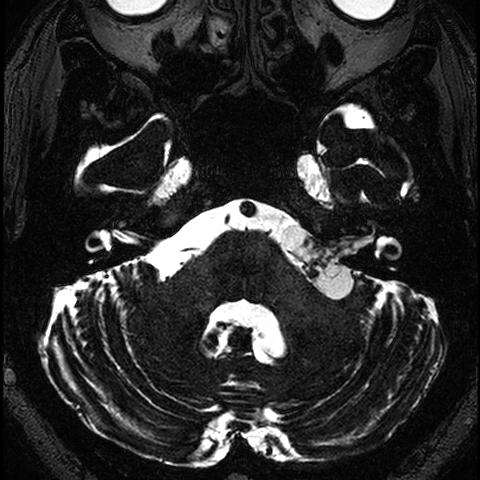
Routine MRI of the internal auditory meatuses and cerebellopontine angles, axial plane, 3 T, male patient. The patient's left is on the viewer's right.
Heavily T2-weighted image, slice 19/40 from the bottom; slice spacing 0.5 mm.
FINDINGS:
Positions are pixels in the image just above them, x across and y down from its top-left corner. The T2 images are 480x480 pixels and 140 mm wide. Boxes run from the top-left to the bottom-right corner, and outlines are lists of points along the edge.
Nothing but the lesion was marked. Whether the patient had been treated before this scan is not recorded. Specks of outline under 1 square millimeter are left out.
Vestibular schwannoma on the left, outline [285,227], [281,249], [303,262], [301,273], [324,298], [333,301], [349,296], [354,290], [353,272], [343,265], [342,260], [353,256], [361,246], [373,240], [356,241], [355,234], [346,234], [325,241], [300,226]. On this slice it is 27 mm along its longest axis and 22 mm across. Its signal is lower than that of CSF on this sequence.
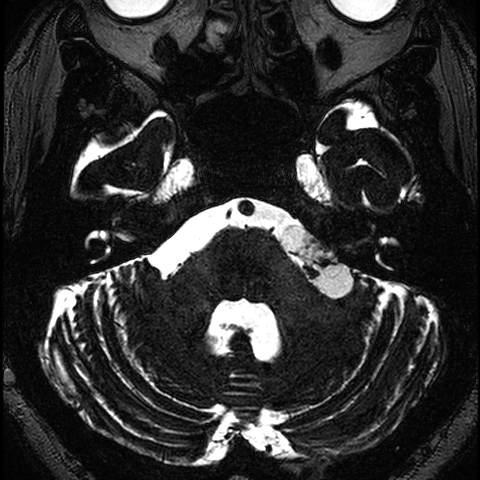
Slice 21 of 40.
Tumor: outline [288,225], [283,231], [281,249], [284,253], [294,252], [299,256], [303,263], [301,274], [327,298], [341,299], [348,294], [354,283], [351,268], [340,263], [335,252], [323,245], [314,234], [305,231], [301,225]. On this slice it is 27 mm along its longest axis and 12 mm across.
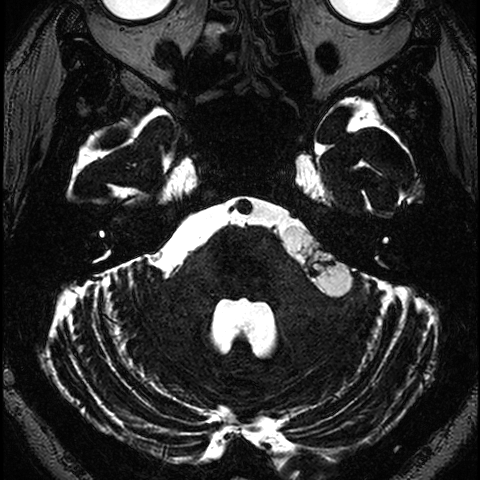
Slice 23 of 40.
Tumor: outline [286,229], [282,245], [289,255], [299,254], [303,257], [304,262], [299,269], [305,274], [313,288], [321,294], [331,297], [341,297], [347,294], [353,282], [352,271], [348,265], [336,258], [308,230], [297,225]. On this slice it is 26 mm along its longest axis and 12 mm across.
Summary:
These levels pass through the middle part of a left vestibular schwannoma that spans 13 mm from bottom to top.